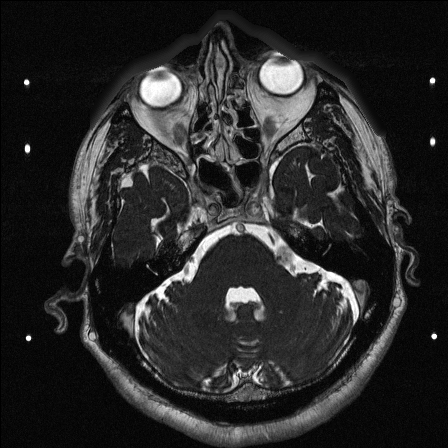
MRI through the posterior fossa, axial plane, 1.5 T. 62-year-old male patient; planning study for stereotactic radiosurgery. Anterior is up and the patient's left is on the viewer's right.
Slice 44 of 80, thin-slice T2-weighted CISS (1.5 mm spacing, numbered from below).
FINDINGS:
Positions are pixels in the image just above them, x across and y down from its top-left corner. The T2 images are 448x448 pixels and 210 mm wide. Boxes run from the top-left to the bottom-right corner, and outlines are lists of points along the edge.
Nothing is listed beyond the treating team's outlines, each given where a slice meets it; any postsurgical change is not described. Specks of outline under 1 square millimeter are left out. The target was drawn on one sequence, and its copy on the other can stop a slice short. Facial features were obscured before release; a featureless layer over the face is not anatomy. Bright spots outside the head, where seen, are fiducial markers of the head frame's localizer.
There is a left-sided acoustic neuroma (vestibular schwannoma), box left=277, top=247, right=291, bottom=265. Longest in-plane diameter 8.7 mm, perpendicular width 7.3 mm. It is darker than the cerebrospinal fluid.
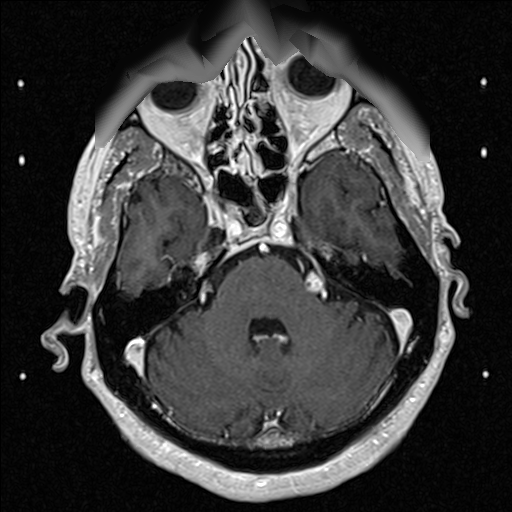
The matching post-gadolinium T1-weighted slice (40 of 120).
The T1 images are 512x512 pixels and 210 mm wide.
Tumor: box left=307, top=273, right=322, bottom=292. Longest in-plane diameter 7.8 mm, perpendicular width 6.5 mm. It enhances and is brighter than brain.
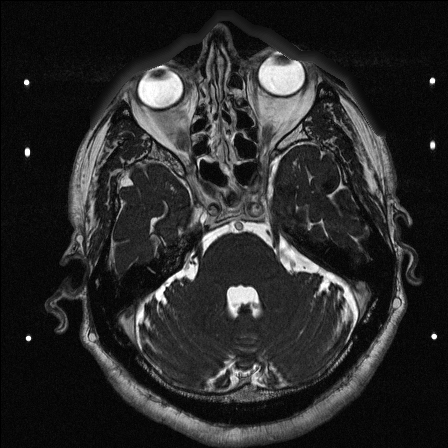
Next slice up, thin-slice T2-weighted CISS (45 of 80).
Tumor: box left=282, top=253, right=286, bottom=260. Longest in-plane diameter 3.1 mm, perpendicular width 2.1 mm.
Summary:
These levels pass through the upper part of a left acoustic neuroma (vestibular schwannoma) that spans 14 mm from bottom to top.